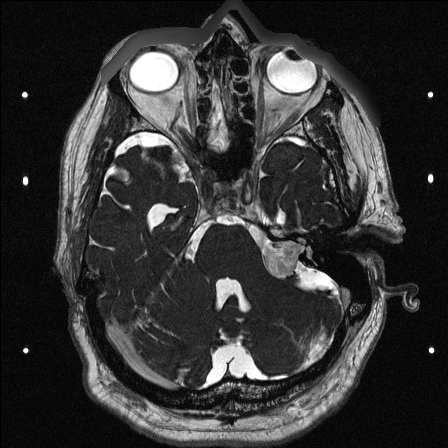
Axial MRI of the head at 1.5 T in a 77-year-old man, acquired for Gamma Knife radiosurgery planning. The patient's right is on the left of the image.
Slice 41 of 80, heavily T2-weighted 3D CISS (1.5 mm spacing, numbered from below).
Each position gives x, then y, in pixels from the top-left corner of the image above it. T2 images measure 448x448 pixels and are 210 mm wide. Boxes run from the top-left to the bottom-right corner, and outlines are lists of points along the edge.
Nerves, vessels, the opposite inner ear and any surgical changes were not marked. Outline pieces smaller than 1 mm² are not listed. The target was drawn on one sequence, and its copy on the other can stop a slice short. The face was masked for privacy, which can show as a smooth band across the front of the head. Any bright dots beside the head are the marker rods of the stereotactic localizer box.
There is a left-sided vestibular schwannoma, box [264, 242, 300, 277]. On this slice it is 18 mm along its longest axis and 17 mm across. It is darker than the cerebrospinal fluid.
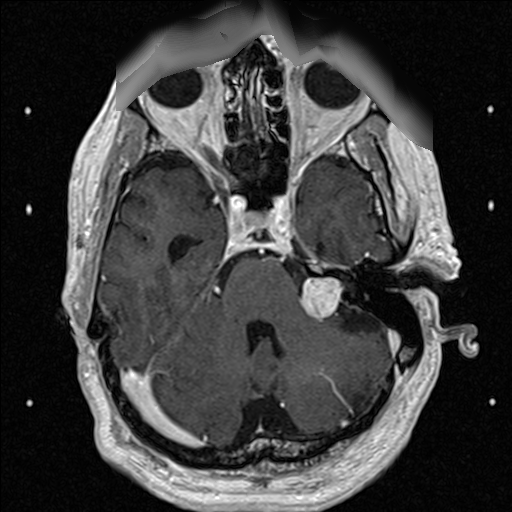
The matching contrast-enhanced T1-weighted 3D gradient-echo slice (43 of 120).
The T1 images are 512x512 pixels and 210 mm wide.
Tumor: box [301, 278, 342, 319]. On this slice it is 18 mm along its longest axis and 17 mm across. The lesion enhances fairly homogeneously.
This level passes through the middle part of a left vestibular schwannoma that spans 15 mm from bottom to top.